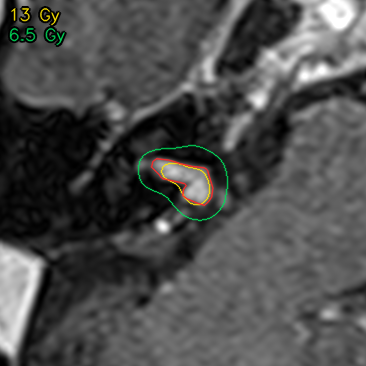
Radiosurgery plan review: outlines and dose lines on magnified axial MRI, field 50 mm wide, radiological orientation. 70-year-old female patient.
Contrast-enhanced T1-weighted, lower part of the target.
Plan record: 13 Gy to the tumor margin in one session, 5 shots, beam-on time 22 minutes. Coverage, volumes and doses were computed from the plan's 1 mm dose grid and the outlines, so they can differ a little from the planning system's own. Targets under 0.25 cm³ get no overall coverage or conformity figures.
The red line is the outline of the target, a right vestibular schwannoma (acoustic neuroma). The yellow line is the prescription isodose, 13 Gy, and the green line is half of it, 6.5 Gy. On this slice about 79% of the target is inside the prescription isodose, and the rest lies outside it.
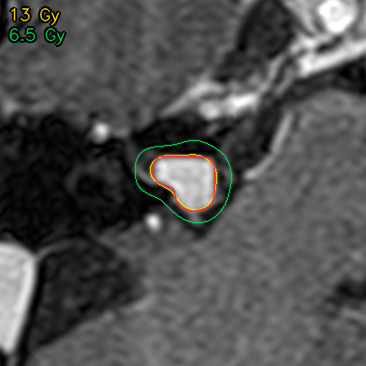
Contrast-enhanced T1-weighted, largest cross-section of the target.
On this slice about 96% of the target is inside the prescription isodose.
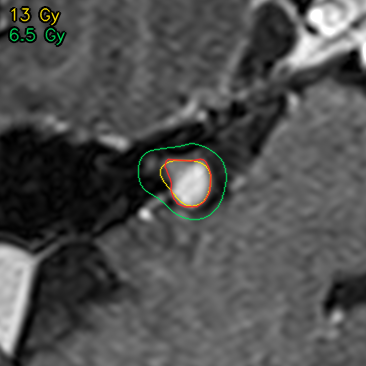
Contrast-enhanced T1-weighted, upper part of the target.
On this slice about 94% of the target is inside the prescription isodose.
Target 0.21 cm³, highest grid dose ~24 Gy.